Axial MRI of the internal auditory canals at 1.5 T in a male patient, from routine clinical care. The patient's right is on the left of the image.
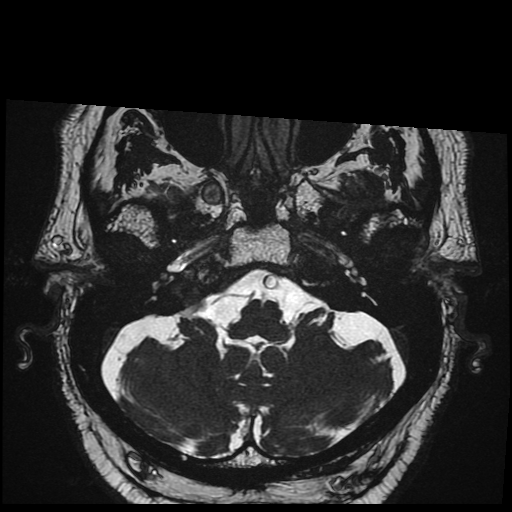
High-resolution T2-weighted (FIESTA), slice 22 of 72 (counted upward, 0.5 mm apart).
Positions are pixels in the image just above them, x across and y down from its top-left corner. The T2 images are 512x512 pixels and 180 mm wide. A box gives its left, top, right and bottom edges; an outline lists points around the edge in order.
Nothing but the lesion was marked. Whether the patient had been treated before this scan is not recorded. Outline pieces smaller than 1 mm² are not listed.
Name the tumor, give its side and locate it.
On the patient's right side there is a vestibular schwannoma (acoustic neuroma): box (x1=175 y1=284 x2=207 y2=312). It measures 14 x 7.2 mm on this slice (longest diameter and the width at right angles to it). It is darker than the cerebrospinal fluid. This slice clips the lower edge of the tumor.
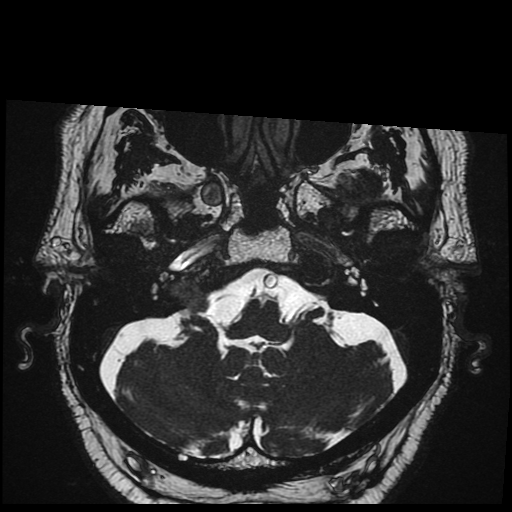
1 mm higher: slice 24/72.
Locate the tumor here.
Tumor: box (x1=165 y1=281 x2=208 y2=313). It measures 18 x 9.5 mm on this slice (longest diameter and the width at right angles to it). Compared with the bright fluid it appears gray.
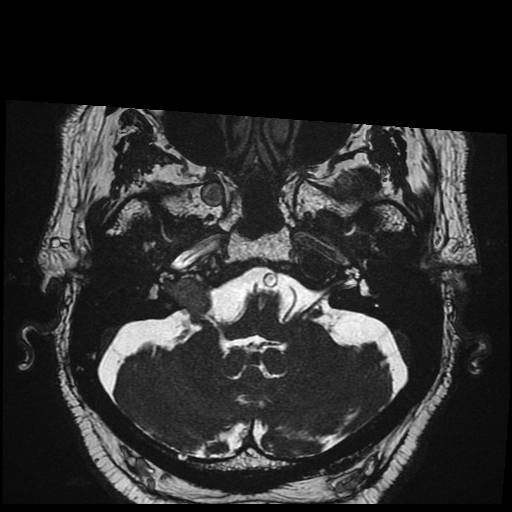
1 mm higher: slice 26/72.
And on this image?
Tumor: box (x1=163 y1=276 x2=211 y2=319). It measures 19 x 14 mm on this slice (longest diameter and the width at right angles to it).
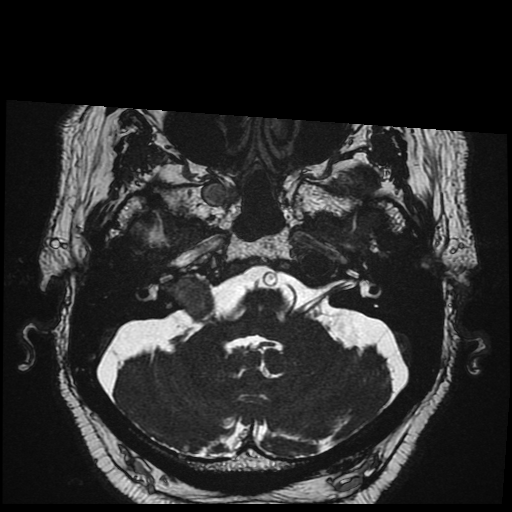
1 mm higher: slice 28/72.
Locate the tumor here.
Tumor: box (x1=161 y1=277 x2=214 y2=321). It measures 20 x 14 mm on this slice (longest diameter and the width at right angles to it). It is darker than the cerebrospinal fluid.
These levels pass through the lower part of a right vestibular schwannoma (acoustic neuroma) that spans 12 mm from bottom to top.